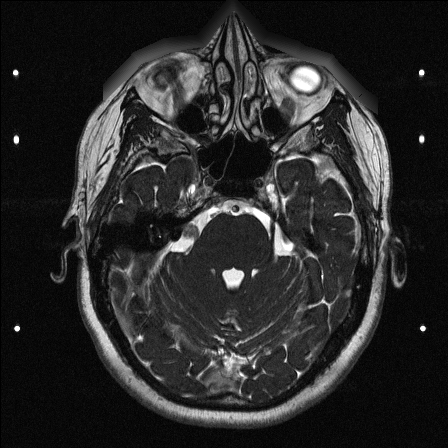
64-year-old woman. Axial 1.5 T MRI through the skull base and posterior fossa, done to plan Gamma Knife treatment; right side of the patient on the left.
Thin-slice T2-weighted CISS, slice 36 of 80 (counted upward, 1.5 mm apart).
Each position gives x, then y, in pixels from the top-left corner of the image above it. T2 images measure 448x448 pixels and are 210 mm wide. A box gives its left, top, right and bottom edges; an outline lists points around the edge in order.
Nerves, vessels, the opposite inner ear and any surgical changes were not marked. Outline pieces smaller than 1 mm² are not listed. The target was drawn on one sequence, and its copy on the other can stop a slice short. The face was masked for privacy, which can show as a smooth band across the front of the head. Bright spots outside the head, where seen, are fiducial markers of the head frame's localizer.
Vestibular schwannoma on the right, box {"left": 183, "top": 224, "right": 198, "bottom": 238}. Longest in-plane diameter 7 mm, perpendicular width 6.4 mm. It is darker than the cerebrospinal fluid.
This level passes through the upper part of a right vestibular schwannoma that spans 9 mm from bottom to top.